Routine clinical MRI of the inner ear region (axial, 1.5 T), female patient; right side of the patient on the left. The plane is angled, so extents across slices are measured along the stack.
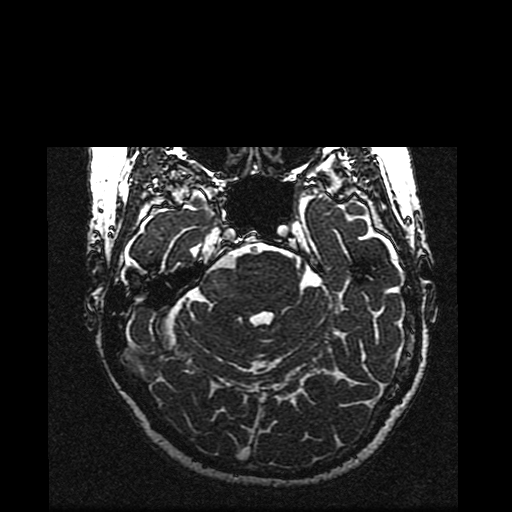
FIESTA image, slice 79/116 from the bottom; slice spacing 0.4 mm.
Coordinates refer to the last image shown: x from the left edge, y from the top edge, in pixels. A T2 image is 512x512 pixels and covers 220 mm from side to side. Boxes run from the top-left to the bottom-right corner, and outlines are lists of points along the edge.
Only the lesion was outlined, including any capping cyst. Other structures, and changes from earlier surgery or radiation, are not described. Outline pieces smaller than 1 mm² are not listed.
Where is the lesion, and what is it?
Vestibular schwannoma (acoustic neuroma) on the right, box {"left": 201, "top": 255, "right": 239, "bottom": 302}. Longest in-plane diameter 22 mm, perpendicular width 15 mm.
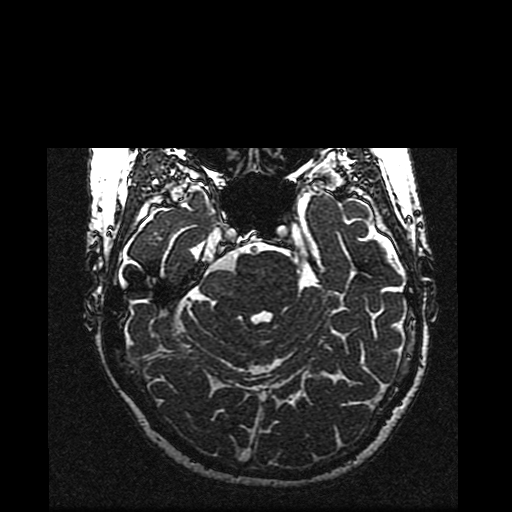
Slice 82 of 116.
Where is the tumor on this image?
The tumor on this image: box {"left": 200, "top": 253, "right": 237, "bottom": 300}. Longest in-plane diameter 22 mm, perpendicular width 14 mm.
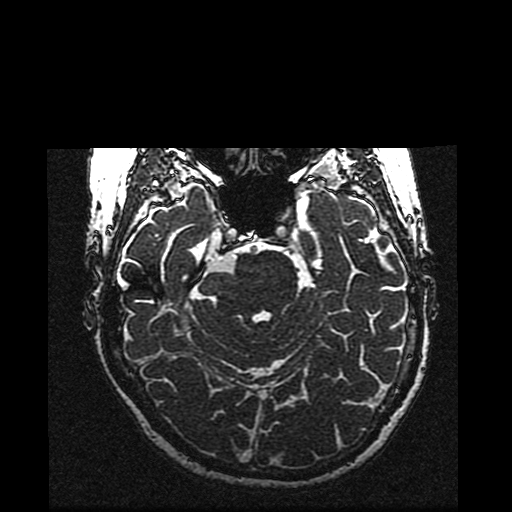
Slice 85 of 116.
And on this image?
The tumor on this image: box {"left": 198, "top": 252, "right": 236, "bottom": 296}. Longest in-plane diameter 22 mm, perpendicular width 14 mm.
These levels pass through the upper part of a right vestibular schwannoma (acoustic neuroma) that spans 22 mm from bottom to top.